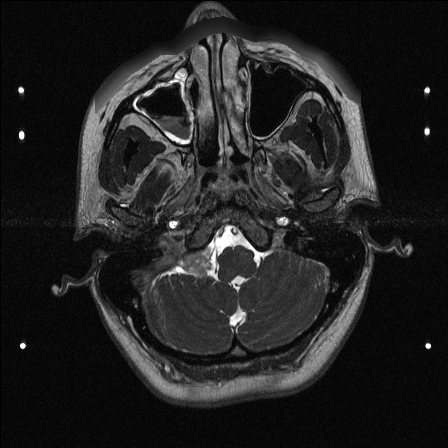
Axial MRI of the head at 1.5 T in a 34-year-old woman, acquired for Gamma Knife radiosurgery planning. The patient's right is on the left of the image.
Slice 17 of 80, CISS (1.5 mm spacing, numbered from below).
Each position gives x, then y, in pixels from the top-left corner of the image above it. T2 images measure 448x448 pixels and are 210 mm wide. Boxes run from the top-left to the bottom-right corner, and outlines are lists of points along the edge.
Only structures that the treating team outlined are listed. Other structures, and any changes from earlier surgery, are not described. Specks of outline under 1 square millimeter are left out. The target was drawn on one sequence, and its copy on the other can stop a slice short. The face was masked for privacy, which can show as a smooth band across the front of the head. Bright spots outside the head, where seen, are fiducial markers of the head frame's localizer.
On the patient's right side there is an acoustic neuroma (vestibular schwannoma): outline (210,248), (210,252), (208,262), (203,265), (205,271), (205,275), (198,275), (194,273), (187,271), (184,268), (184,261), (186,258), (202,251), (207,247). On this slice it is 16 mm along its longest axis and 12 mm across. It is darker than the cerebrospinal fluid.
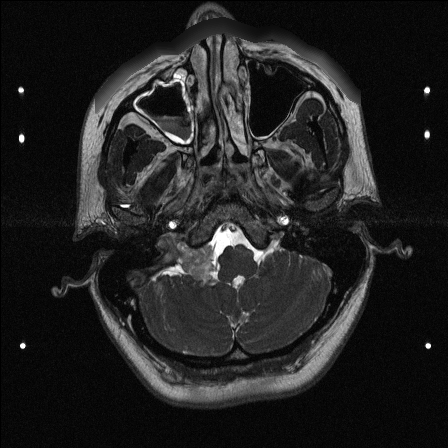
CISS, one slice higher (18/80).
Tumor: outline (195,280), (202,280), (211,269), (212,264), (210,258), (211,247), (210,245), (208,245), (199,250), (194,251), (187,248), (186,253), (182,253), (180,257), (183,260), (182,266), (186,272), (190,274). On this slice it is 18 mm along its longest axis and 16 mm across.
These levels pass through the lower part of a right acoustic neuroma (vestibular schwannoma) that spans 28 mm from bottom to top.